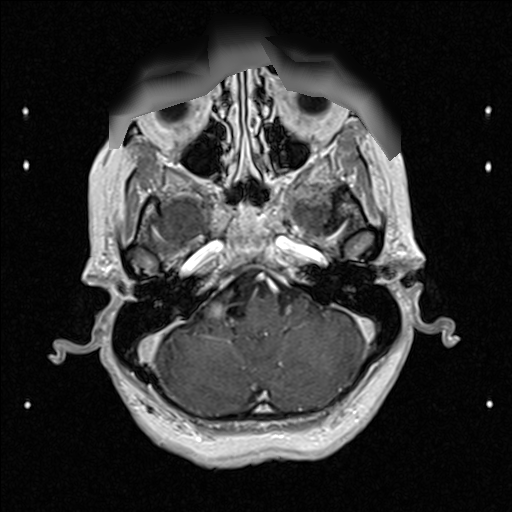
75-year-old female patient. Axial 1.5 T MRI through the skull base and posterior fossa, done to plan Gamma Knife treatment; right side of the patient on the left.
T1-weighted with contrast, slice 36 of 120 (counted upward, 1.5 mm apart).
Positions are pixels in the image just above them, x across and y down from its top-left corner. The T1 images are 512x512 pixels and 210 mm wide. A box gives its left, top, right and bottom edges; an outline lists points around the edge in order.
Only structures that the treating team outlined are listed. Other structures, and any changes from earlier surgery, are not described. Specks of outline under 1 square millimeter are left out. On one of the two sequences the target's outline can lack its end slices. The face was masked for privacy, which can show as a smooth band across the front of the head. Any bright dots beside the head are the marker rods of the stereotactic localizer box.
There is a right-sided acoustic neuroma (vestibular schwannoma), box [210, 304, 224, 319]. It measures 6.1 x 5.9 mm on this slice (longest diameter and the width at right angles to it). It is bright after contrast. The tumor's outline begins on this slice and continues upward.
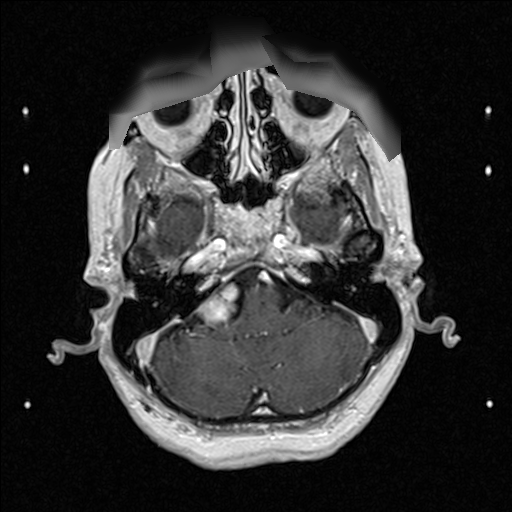
T1-weighted with contrast, one slice higher (37/120).
Schwannoma, box [198, 283, 238, 325]. It measures 20 x 13 mm on this slice (longest diameter and the width at right angles to it). The lesion enhances.
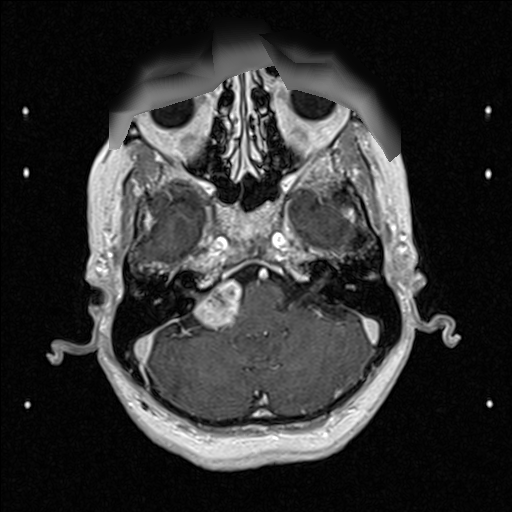
T1-weighted with contrast, one slice higher (38/120).
Schwannoma, box [193, 279, 242, 329]. It measures 22 x 17 mm on this slice (longest diameter and the width at right angles to it).
These levels pass through the lower part of a right acoustic neuroma (vestibular schwannoma) that spans 22 mm from bottom to top.